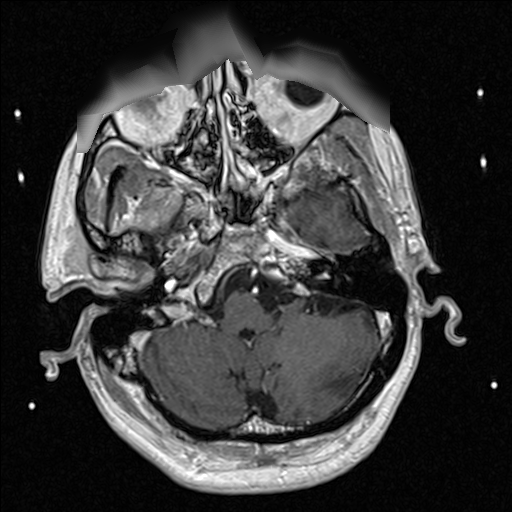
MRI through the posterior fossa, axial plane, 1.5 T. 63-year-old male patient; planning study for stereotactic radiosurgery. Anterior is up and the patient's left is on the viewer's right.
Post-gadolinium T1-weighted image, slice 36/120 from the bottom; slice spacing 1.5 mm.
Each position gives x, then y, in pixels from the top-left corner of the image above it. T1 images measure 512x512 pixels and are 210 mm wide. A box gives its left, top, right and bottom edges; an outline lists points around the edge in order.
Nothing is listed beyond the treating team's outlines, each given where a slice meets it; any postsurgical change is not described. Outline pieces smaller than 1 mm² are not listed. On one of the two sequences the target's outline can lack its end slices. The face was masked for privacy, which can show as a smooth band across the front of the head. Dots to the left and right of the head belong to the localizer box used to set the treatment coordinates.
Left vestibular schwannoma: 2 parts, box [293, 283, 310, 296]; box [318, 273, 330, 279]. It is bright after contrast. The tumor's outline begins on this slice and continues upward.
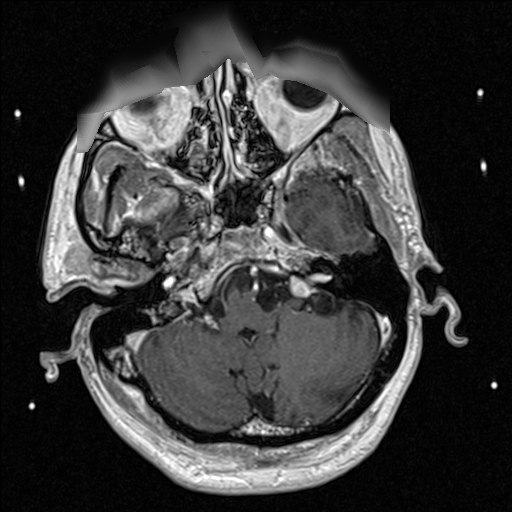
Next slice up, post-gadolinium T1-weighted (37 of 120).
Schwannoma, outline (291, 291), (290, 286), (291, 278), (293, 277), (304, 281), (310, 276), (316, 274), (332, 276), (331, 279), (324, 282), (317, 281), (312, 285), (311, 288), (313, 288), (313, 292), (306, 297), (296, 296). It measures 18 x 9.8 mm on this slice (longest diameter and the width at right angles to it).
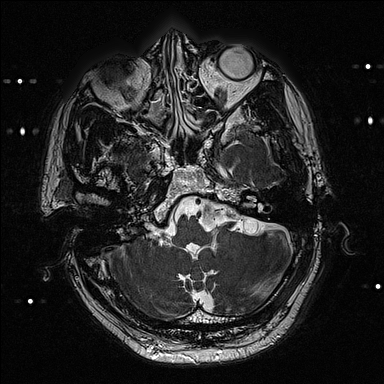
The matching thin-slice T2-weighted TSE slice (15 of 40).
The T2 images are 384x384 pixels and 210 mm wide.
Schwannoma, outline (255, 204), (252, 207), (247, 207), (244, 209), (245, 213), (243, 212), (240, 215), (234, 214), (233, 211), (232, 208), (234, 204), (240, 206), (244, 203). It measures 13 x 6.9 mm on this slice (longest diameter and the width at right angles to it). Its signal is lower than that of CSF on this sequence.
These levels pass through the lower part of the tumor, which is 14 mm tall in all.